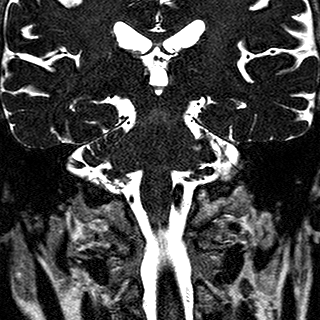
Coronal 1.5 T MRI through the temporal bones and posterior fossa of a woman; standard radiological display.
Slice 58 of 80, T2-weighted 3D DRIVE (0.6 mm spacing, numbered from anterior to posterior).
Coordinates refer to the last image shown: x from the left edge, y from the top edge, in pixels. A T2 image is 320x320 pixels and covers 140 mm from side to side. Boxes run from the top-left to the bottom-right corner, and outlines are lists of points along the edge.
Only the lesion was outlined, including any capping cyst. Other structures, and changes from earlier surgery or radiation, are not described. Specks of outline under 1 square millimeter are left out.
On the patient's left side there is a vestibular schwannoma: box x1=196, y1=139, x2=216, y2=163. Longest in-plane diameter 12 mm, perpendicular width 7.8 mm. Its signal is lower than that of CSF on this sequence.
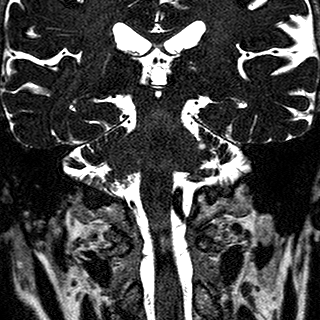
Slice 60 of 80.
Schwannoma, box x1=201, y1=150, x2=212, y2=160. Longest in-plane diameter 5.4 mm, perpendicular width 4.8 mm. This is the most posterior slice with a tumor outline.
These levels pass through the back part of the tumor, which measures 16 mm from front to back in all.